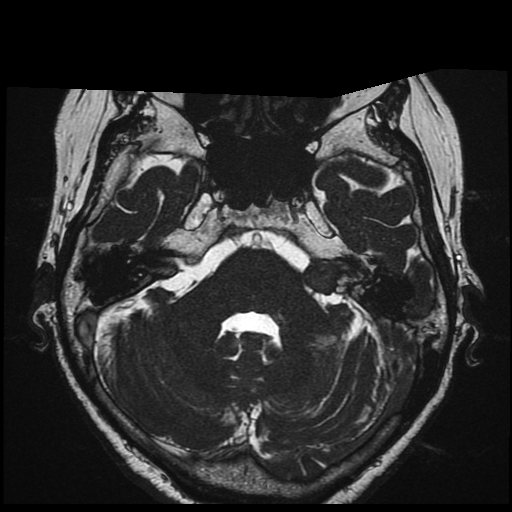
Routine MRI of the internal auditory meatuses and cerebellopontine angles, axial plane, 1.5 T, woman. The patient's left is on the viewer's right.
Slice 30 of 64, heavily T2-weighted 3D FIESTA (0.5 mm spacing, numbered from below).
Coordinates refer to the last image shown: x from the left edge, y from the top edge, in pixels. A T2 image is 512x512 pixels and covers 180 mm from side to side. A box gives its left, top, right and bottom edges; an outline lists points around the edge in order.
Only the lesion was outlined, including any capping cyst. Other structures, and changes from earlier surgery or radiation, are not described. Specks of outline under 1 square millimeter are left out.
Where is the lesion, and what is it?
On the patient's left side there is a vestibular schwannoma: outline [309, 265], [305, 269], [303, 274], [303, 281], [305, 284], [321, 294], [333, 294], [336, 291], [338, 281], [344, 275], [343, 265], [337, 262], [324, 262], [320, 264]. Longest in-plane diameter 15 mm, perpendicular width 13 mm. Its signal is lower than that of CSF on this sequence.
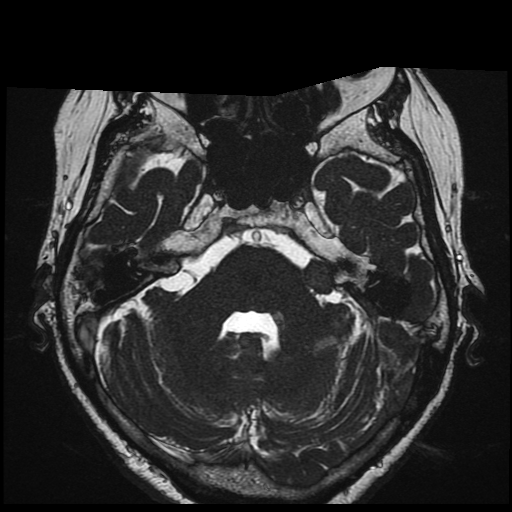
1 mm higher: slice 32/64.
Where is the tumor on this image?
The tumor on this image: outline [311, 260], [304, 268], [305, 282], [316, 293], [329, 294], [333, 289], [333, 279], [336, 276], [336, 267], [316, 260]. Longest in-plane diameter 14 mm, perpendicular width 12 mm. It is darker than the cerebrospinal fluid.
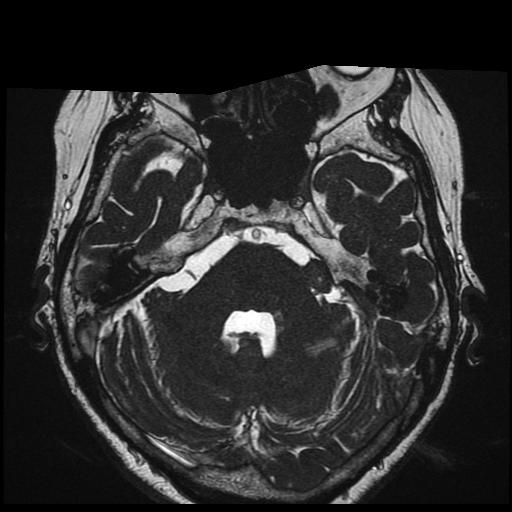
1 mm higher: slice 34/64.
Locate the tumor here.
The tumor on this image: outline [310, 261], [302, 269], [300, 274], [302, 283], [307, 286], [311, 286], [322, 293], [328, 293], [331, 291], [333, 279], [327, 264], [324, 261]. Longest in-plane diameter 13 mm, perpendicular width 11 mm. It is darker than the cerebrospinal fluid.
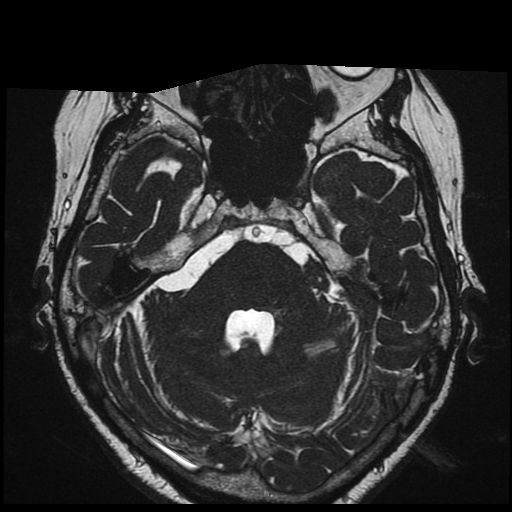
1 mm higher: slice 36/64.
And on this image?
The tumor on this image: outline [308, 258], [307, 264], [305, 265], [305, 283], [308, 286], [318, 288], [319, 290], [324, 291], [325, 293], [330, 293], [329, 282], [327, 280], [326, 275], [324, 274], [323, 268], [319, 265], [319, 262], [316, 261], [314, 258]. Longest in-plane diameter 14 mm, perpendicular width 8.1 mm. Compared with the bright fluid it appears gray.
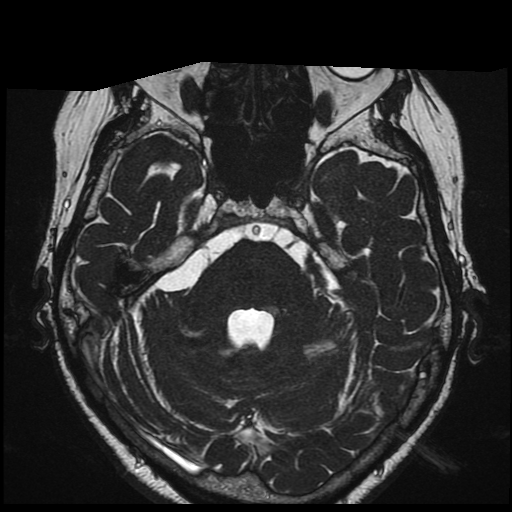
1 mm higher: slice 38/64.
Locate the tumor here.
The tumor on this image: outline [307, 258], [306, 259], [307, 269], [308, 269], [308, 272], [310, 272], [314, 276], [316, 286], [321, 289], [326, 289], [326, 282], [324, 281], [324, 279], [322, 278], [322, 276], [320, 274], [319, 265], [317, 265], [313, 261], [312, 258]. Longest in-plane diameter 13 mm, perpendicular width 4.7 mm. It is darker than the cerebrospinal fluid.
These levels pass through the upper part of the tumor, which is 11 mm tall in all.